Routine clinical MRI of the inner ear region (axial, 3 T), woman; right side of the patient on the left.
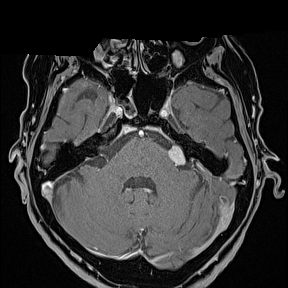
Contrast-enhanced T1-weighted, slice 22 of 44 (counted upward, 1 mm apart).
Findings:
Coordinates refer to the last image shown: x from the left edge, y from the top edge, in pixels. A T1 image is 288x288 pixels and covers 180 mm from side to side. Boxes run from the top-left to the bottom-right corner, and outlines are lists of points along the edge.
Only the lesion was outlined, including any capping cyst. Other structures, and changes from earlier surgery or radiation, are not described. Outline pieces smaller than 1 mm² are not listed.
On the patient's left side there is a vestibular schwannoma (acoustic neuroma): box [169, 144, 185, 165]. Longest in-plane diameter 14 mm, perpendicular width 9.4 mm. The lesion enhances fairly homogeneously.
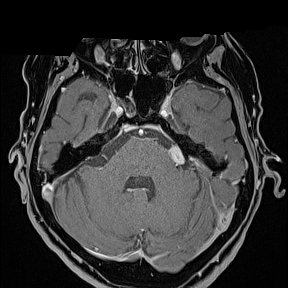
1 mm higher: slice 23/44.
Schwannoma, box [169, 145, 186, 165]. Longest in-plane diameter 14 mm, perpendicular width 8.7 mm. It is bright after contrast.
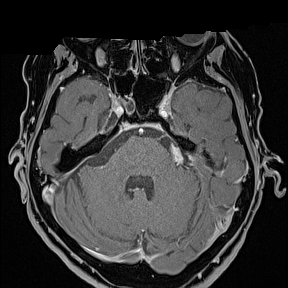
1 mm higher: slice 24/44.
Schwannoma, box [172, 145, 184, 165]. Longest in-plane diameter 14 mm, perpendicular width 6.8 mm. It enhances strongly and fairly evenly.
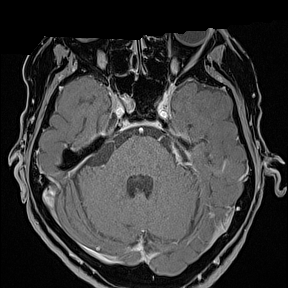
1 mm higher: slice 25/44.
Schwannoma, box [173, 149, 181, 162]. Longest in-plane diameter 8.9 mm, perpendicular width 5.4 mm. The tumor's outline ends on this slice.
Summary:
These levels pass through the upper part of the tumor, which is 13 mm tall in all.